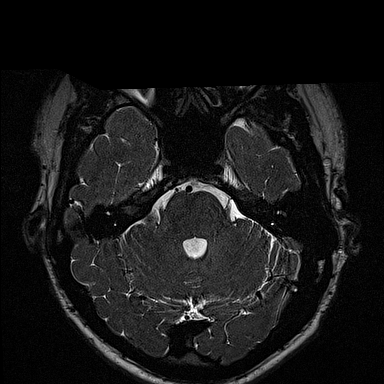
Routine clinical MRI of the inner ear region (axial, 3 T), man; right side of the patient on the left.
Heavily T2-weighted, slice 42 of 72 (counted upward, 0.5 mm apart).
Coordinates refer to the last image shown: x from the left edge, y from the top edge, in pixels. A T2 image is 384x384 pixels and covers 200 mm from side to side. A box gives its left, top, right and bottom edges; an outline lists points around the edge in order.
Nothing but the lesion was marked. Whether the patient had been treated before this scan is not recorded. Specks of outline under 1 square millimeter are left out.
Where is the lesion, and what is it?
There is a right-sided vestibular schwannoma, 2 parts, box x1=125, y1=206, x2=138, y2=214; box x1=146, y1=215, x2=155, y2=224. It is darker than the cerebrospinal fluid.
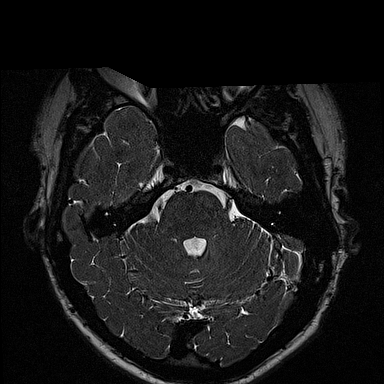
1 mm higher: slice 44/72.
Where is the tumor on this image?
Tumor: box x1=148, y1=215, x2=156, y2=222. It measures 4.7 x 4.3 mm on this slice (longest diameter and the width at right angles to it). This is the highest slice with a tumor outline.
These levels pass through the upper part of a right vestibular schwannoma that spans 12 mm from bottom to top.